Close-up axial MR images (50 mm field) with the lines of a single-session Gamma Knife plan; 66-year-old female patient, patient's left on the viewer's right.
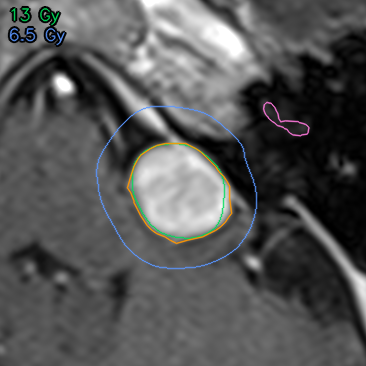
Post-gadolinium T1-weighted, lower part of the target.
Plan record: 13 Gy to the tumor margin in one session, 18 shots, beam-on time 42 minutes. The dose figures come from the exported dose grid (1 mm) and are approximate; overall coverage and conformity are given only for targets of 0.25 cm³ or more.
The orange line is the outline of the target, a left vestibular schwannoma. The green line is the prescription isodose, 13 Gy, and the blue line is half of it, 6.5 Gy. The pink line outlines the left cochlea. On this slice about 92% of the target is inside the prescription isodose. The cochlea lies outside the 6.5 Gy line on this slice.
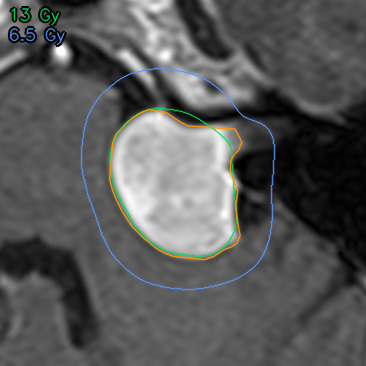
Post-gadolinium T1-weighted, largest cross-section of the target.
On this slice about 94% of the target is inside the prescription isodose.
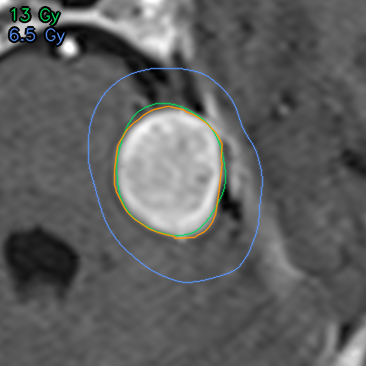
Upper level, post-gadolinium T1-weighted.
On this slice about 97% of the target is inside the prescription isodose.
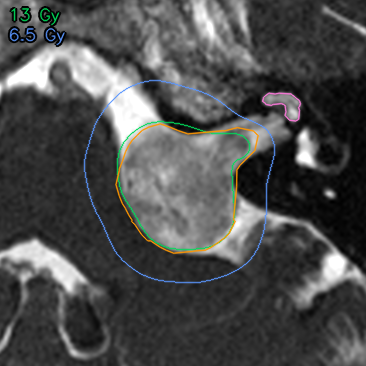
Cochlear level, high-resolution T2-weighted (CISS).
On this slice about 93% of the target is inside the prescription isodose. The cochlea lies outside the 6.5 Gy line on this slice.
Target 3.9 cm³; prescription isodose volume 3.8 cm³; coverage ~94%; selectivity ~0.95; Paddick conformity index ~0.89; gradient index ~2.7; maximum dose ~26 Gy (prescription at the 50% isodose).
Over all its slices, the cochlea receives a mean dose of about 2.7 Gy and a maximum of about 4 Gy.